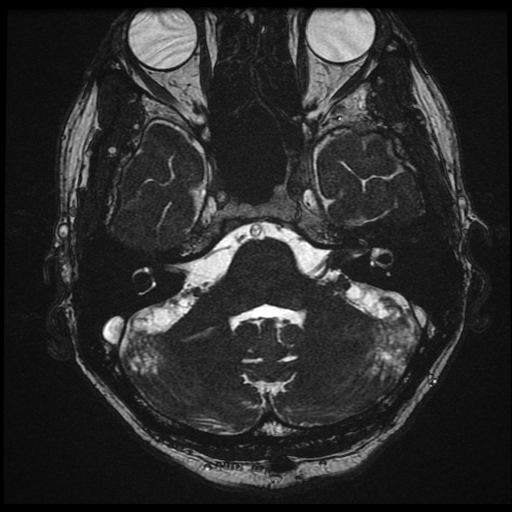
Routine MRI of the internal auditory meatuses and cerebellopontine angles, axial plane, 1.5 T, male patient. The patient's left is on the viewer's right. The plane is angled, so extents across slices are measured along the stack.
High-resolution T2-weighted (FIESTA), slice 38 of 68 (counted upward, 0.5 mm apart).
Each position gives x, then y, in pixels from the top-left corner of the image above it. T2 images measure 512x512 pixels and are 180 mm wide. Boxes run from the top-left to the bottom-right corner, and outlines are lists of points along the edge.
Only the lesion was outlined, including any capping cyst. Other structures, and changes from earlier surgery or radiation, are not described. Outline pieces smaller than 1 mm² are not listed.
Vestibular schwannoma on the left, outline (353 251), (352 250), (346 250), (346 249), (330 250), (330 252), (327 256), (327 259), (326 259), (326 264), (328 265), (329 270), (339 270), (340 268), (342 268), (347 262), (349 262), (353 258). It measures 11 x 7.5 mm on this slice (longest diameter and the width at right angles to it). Its signal is lower than that of CSF on this sequence.
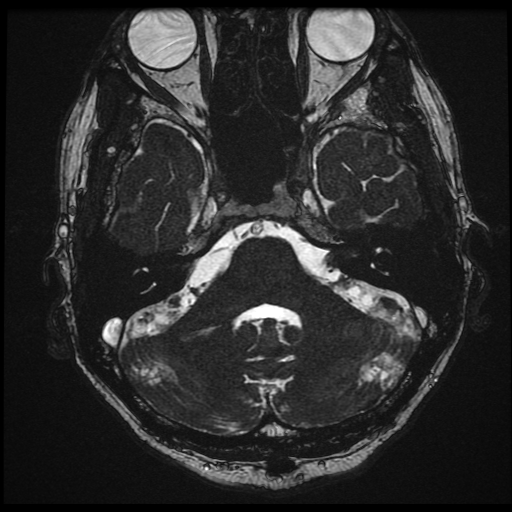
Slice 40 of 68.
Tumor: outline (327 263), (332 267), (337 267), (339 265), (342 265), (345 262), (348 262), (348 261), (352 260), (355 257), (355 251), (354 250), (349 250), (349 249), (336 249), (334 252), (329 252), (328 253). It measures 11 x 5.9 mm on this slice (longest diameter and the width at right angles to it).
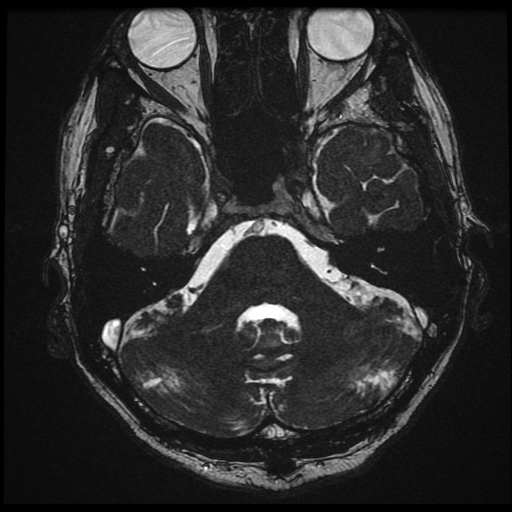
Slice 42 of 68.
Tumor: box {"x1": 330, "y1": 255, "x2": 337, "y2": 266}. It measures 4.2 x 2.6 mm on this slice (longest diameter and the width at right angles to it).
These levels pass through the upper part of a left vestibular schwannoma that spans 6 mm from bottom to top.